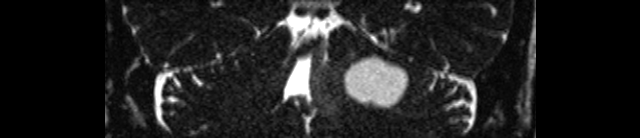
Coronal 1.5 T MRI through the temporal bones and posterior fossa of a man; standard radiological display. The slices were reformatted from a 3D acquisition.
Heavily T2-weighted, slice 86 of 100 (counted from the front, 0.4 mm apart).
Findings:
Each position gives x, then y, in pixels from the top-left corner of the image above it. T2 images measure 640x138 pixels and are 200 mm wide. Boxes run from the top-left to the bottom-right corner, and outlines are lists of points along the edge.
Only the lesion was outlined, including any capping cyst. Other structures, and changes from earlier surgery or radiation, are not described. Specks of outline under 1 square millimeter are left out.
Left vestibular schwannoma: box [340, 53, 411, 112]. Longest in-plane diameter 22 mm, perpendicular width 19 mm. Its signal is lower than that of CSF on this sequence.
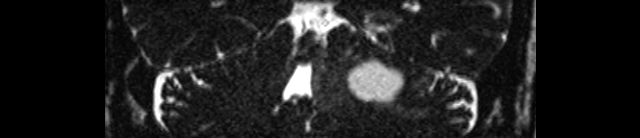
1.2 mm further back: slice 89/100.
Schwannoma, box [344, 57, 408, 104]. Longest in-plane diameter 20 mm, perpendicular width 16 mm. It is darker than the cerebrospinal fluid.
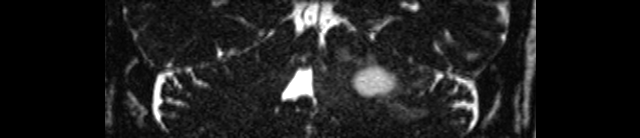
1.2 mm further back: slice 92/100.
Schwannoma, box [348, 62, 403, 98]. Longest in-plane diameter 17 mm, perpendicular width 12 mm. Compared with the bright fluid it appears gray.
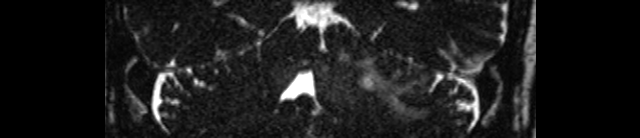
1.2 mm further back: slice 95/100.
Schwannoma, box [354, 74, 395, 93]. Longest in-plane diameter 13 mm, perpendicular width 7 mm.
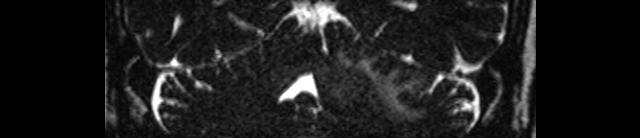
1.2 mm further back: slice 98/100.
Schwannoma, box [362, 85, 385, 86]. Longest in-plane diameter 7.2 mm, perpendicular width 0.5 mm.
IMPRESSION:
These levels pass through the back part of a left vestibular schwannoma that spans 34 mm from front to back.